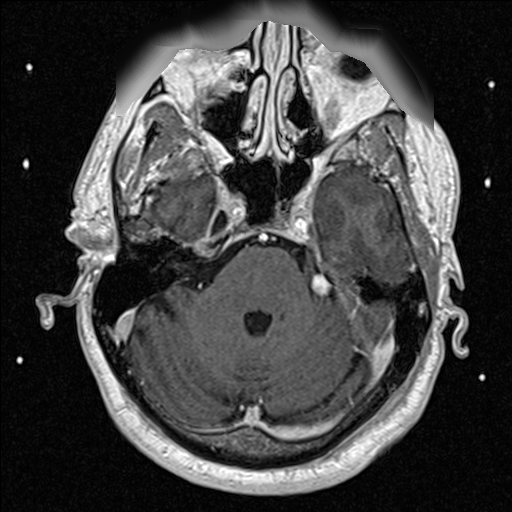
MRI through the posterior fossa, axial plane, 1.5 T. 54-year-old male patient; planning study for stereotactic radiosurgery. Anterior is up and the patient's left is on the viewer's right.
Contrast-enhanced T1-weighted 3D gradient-echo image, slice 34/120 from the bottom; slice spacing 1.5 mm.
Findings:
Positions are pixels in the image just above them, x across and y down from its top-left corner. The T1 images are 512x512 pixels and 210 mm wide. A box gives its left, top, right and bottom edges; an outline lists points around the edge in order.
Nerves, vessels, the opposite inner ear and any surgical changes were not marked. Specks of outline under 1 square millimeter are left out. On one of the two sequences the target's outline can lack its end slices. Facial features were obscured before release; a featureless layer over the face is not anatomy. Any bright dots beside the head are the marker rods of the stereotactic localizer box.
Left vestibular schwannoma: outline [316, 275], [323, 276], [330, 284], [330, 287], [326, 295], [320, 295], [312, 288], [313, 279]. It measures 8.9 x 7.2 mm on this slice (longest diameter and the width at right angles to it). Enhancement is strong and mostly uniform.
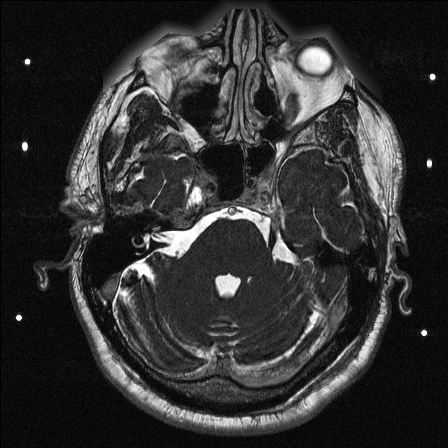
The matching heavily T2-weighted 3D CISS slice (30 of 80).
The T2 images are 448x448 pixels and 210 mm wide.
Schwannoma, outline [288, 259], [282, 260], [276, 256], [275, 253], [276, 247], [279, 244], [285, 244], [290, 251], [290, 253]. It measures 8.5 x 6.9 mm on this slice (longest diameter and the width at right angles to it).
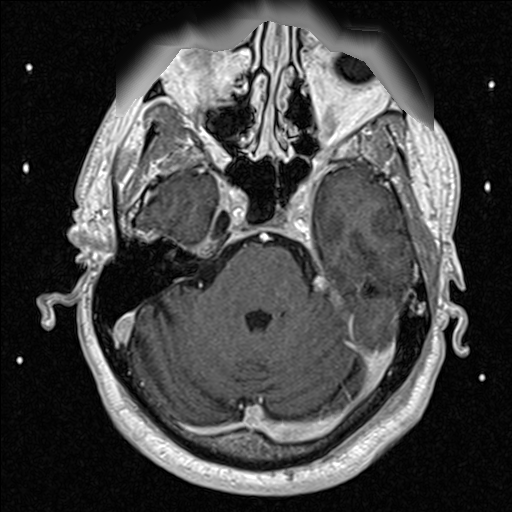
Slice 35 of 120, contrast-enhanced T1-weighted 3D gradient-echo.
Schwannoma, outline [315, 289], [314, 282], [315, 279], [318, 275], [324, 276], [327, 281], [327, 286], [324, 290], [317, 290]. It measures 6.6 x 6 mm on this slice (longest diameter and the width at right angles to it). The lesion enhances.
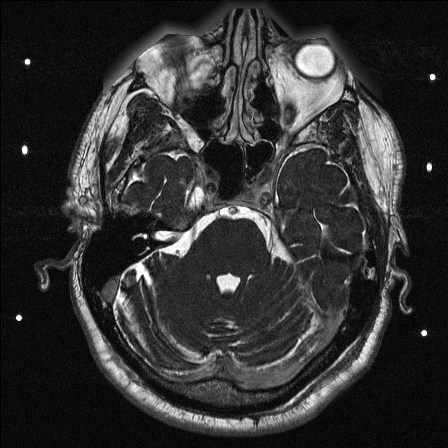
The matching heavily T2-weighted 3D CISS slice (31 of 80).
Schwannoma, box left=277, top=244, right=288, bottom=256. It measures 6 x 5.5 mm on this slice (longest diameter and the width at right angles to it).
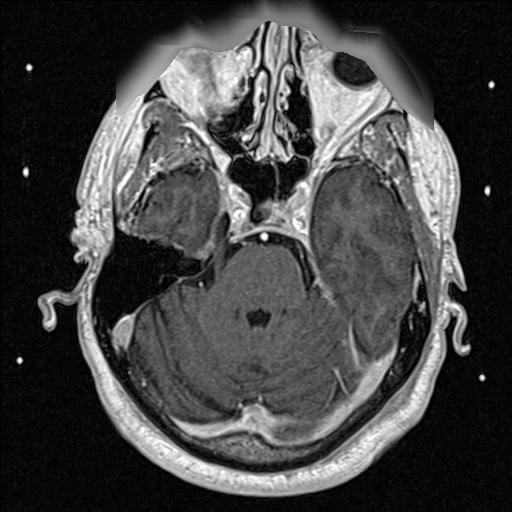
Slice 36 of 120, contrast-enhanced T1-weighted 3D gradient-echo.
Schwannoma, box left=314, top=279, right=322, bottom=284. It measures 3.3 x 2.6 mm on this slice (longest diameter and the width at right angles to it). It enhances and is brighter than brain. This slice clips the upper edge of the tumor.
Impression:
These levels pass through the upper part of the tumor, which is 16 mm tall in all.